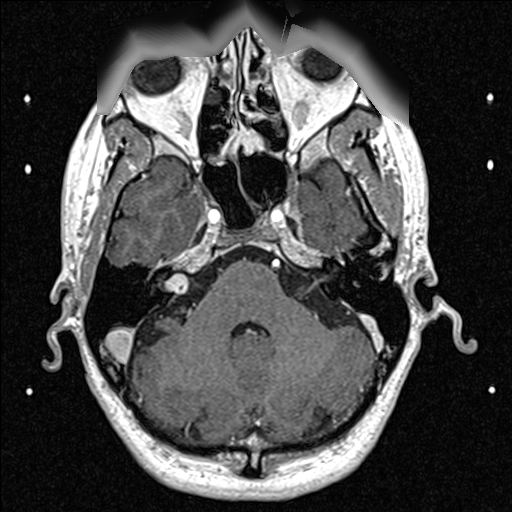
Axial MRI of the head at 1.5 T in a 58-year-old man, acquired for Gamma Knife radiosurgery planning. The patient's right is on the left of the image.
Contrast-enhanced T1-weighted, slice 47 of 160 (counted upward, 1 mm apart).
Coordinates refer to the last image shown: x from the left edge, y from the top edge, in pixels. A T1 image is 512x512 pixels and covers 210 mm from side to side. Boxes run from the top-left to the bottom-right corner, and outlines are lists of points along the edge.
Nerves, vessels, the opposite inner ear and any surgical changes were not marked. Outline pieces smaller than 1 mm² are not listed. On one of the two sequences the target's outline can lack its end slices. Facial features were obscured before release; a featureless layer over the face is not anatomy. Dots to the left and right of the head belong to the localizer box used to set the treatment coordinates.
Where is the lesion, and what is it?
On the patient's right side there is a vestibular schwannoma: outline (165,282), (174,274), (183,274), (188,279), (188,289), (184,294), (177,294), (174,291), (169,291), (166,289), (165,287). It measures 9.9 x 8.9 mm on this slice (longest diameter and the width at right angles to it). It is bright after contrast.
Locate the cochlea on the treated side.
Cochlea on the right, box (x1=154 y1=272 x2=168 y2=282).
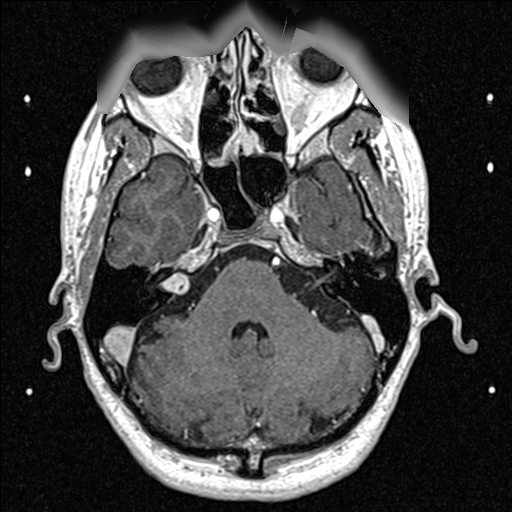
Contrast-enhanced T1-weighted, one slice higher (48/160).
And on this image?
The tumor on this image: outline (160,284), (173,274), (178,273), (188,277), (190,283), (187,291), (181,295), (166,290). It measures 12 x 9.2 mm on this slice (longest diameter and the width at right angles to it).
Largest axial size 12 x 9.2 mm, craniocaudal extent 8 mm, volume 0.38 cm³ (from the T1 outlines on all slices).
Over all slices, the tumor's outline comes within 1 mm of the cochlea's.